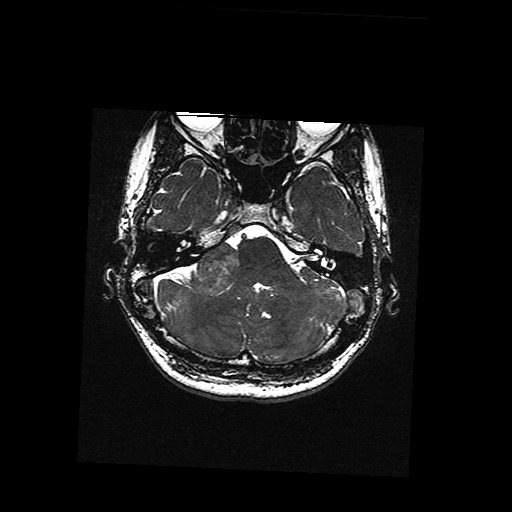
Routine clinical MRI of the inner ear region (axial, 1.5 T), man; right side of the patient on the left.
Slice 89 of 144, FIESTA (0.4 mm spacing, numbered from below).
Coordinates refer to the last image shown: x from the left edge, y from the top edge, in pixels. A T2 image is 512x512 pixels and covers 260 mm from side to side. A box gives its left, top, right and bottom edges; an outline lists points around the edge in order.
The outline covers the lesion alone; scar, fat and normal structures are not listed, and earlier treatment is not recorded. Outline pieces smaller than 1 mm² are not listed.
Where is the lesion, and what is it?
There is a right-sided vestibular schwannoma, outline [226,243], [217,245], [204,255], [197,265], [198,274], [194,274], [194,270], [191,273], [191,286], [197,293], [206,294], [213,298], [229,292], [237,282], [240,274], [239,257], [236,250]. It measures 30 x 22 mm on this slice (longest diameter and the width at right angles to it). Compared with the bright fluid it appears gray.
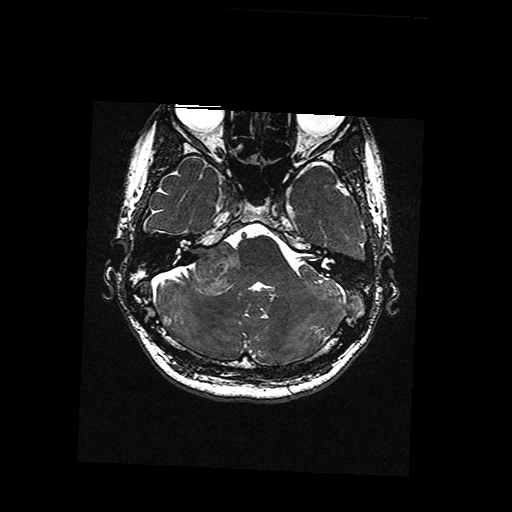
1.2 mm higher: slice 92/144.
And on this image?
Tumor: outline [227,242], [221,242], [220,245], [211,249], [196,248], [190,251], [197,255], [193,266], [193,282], [198,292], [205,295], [221,295], [227,293], [237,282], [242,265], [240,253]. It measures 29 x 28 mm on this slice (longest diameter and the width at right angles to it).
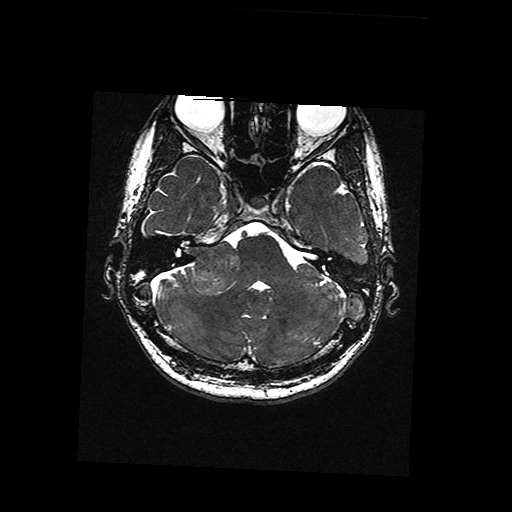
1.2 mm higher: slice 95/144.
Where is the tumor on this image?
Tumor: outline [228,242], [214,247], [191,248], [190,253], [194,254], [195,257], [194,282], [196,288], [201,292], [207,294], [222,292], [237,280], [242,268], [242,262], [235,249]. It measures 29 x 28 mm on this slice (longest diameter and the width at right angles to it).
These levels pass through the middle part of a right vestibular schwannoma that spans 24 mm from bottom to top.